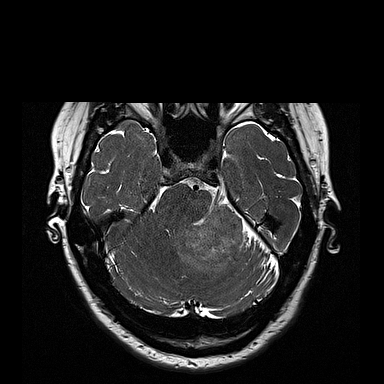
Axial 3 T MRI through the temporal bones and posterior fossa of a female patient; standard radiological display.
High-resolution T2-weighted (SPACE) image, slice 53/80 from the bottom; slice spacing 0.5 mm.
FINDINGS:
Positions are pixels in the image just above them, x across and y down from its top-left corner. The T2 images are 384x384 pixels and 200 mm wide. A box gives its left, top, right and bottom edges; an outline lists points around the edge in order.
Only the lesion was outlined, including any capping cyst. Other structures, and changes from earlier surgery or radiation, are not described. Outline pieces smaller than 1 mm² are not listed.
Acoustic neuroma (vestibular schwannoma) on the left, outline [225,205], [212,210], [203,224], [188,224], [182,234], [182,241], [186,247], [203,259], [214,263], [224,263], [234,259], [239,254], [243,239], [241,219]. Longest in-plane diameter 33 mm, perpendicular width 29 mm. Compared with the bright fluid it appears gray.
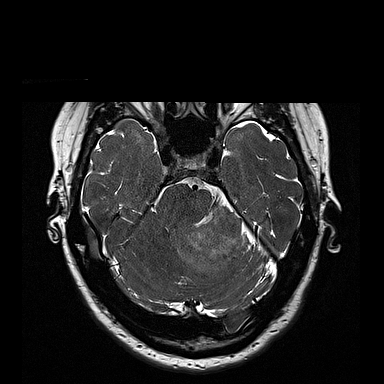
Slice 55 of 80.
Tumor: outline [241,219], [236,216], [235,212], [231,212], [226,207], [215,209], [214,217], [210,221], [200,226], [189,225], [182,232], [184,249], [188,254], [194,254], [194,256], [226,256], [240,247]. Longest in-plane diameter 34 mm, perpendicular width 24 mm.
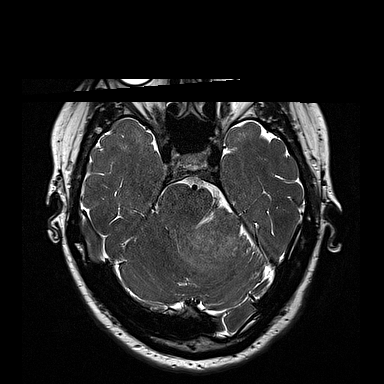
Slice 57 of 80.
Tumor: outline [238,217], [224,208], [215,210], [214,219], [204,223], [198,229], [190,231], [185,236], [184,243], [187,251], [194,254], [194,256], [229,258], [229,254], [238,245], [240,228]. Longest in-plane diameter 32 mm, perpendicular width 25 mm. Its signal is lower than that of CSF on this sequence.
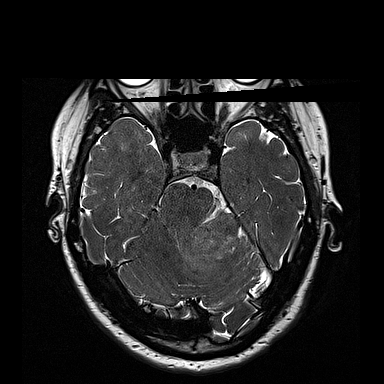
Slice 59 of 80.
Tumor: outline [232,213], [218,210], [215,219], [201,224], [192,239], [192,253], [196,256], [206,257], [228,256], [232,245], [235,244], [238,238], [239,226]. Longest in-plane diameter 29 mm, perpendicular width 22 mm. Compared with the bright fluid it appears gray.
Summary:
These levels pass through the upper part of the tumor, which is 35 mm tall in all.